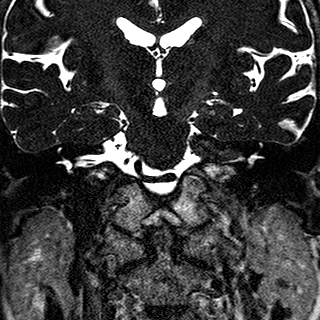
Routine clinical MRI of the inner ear region (coronal, 1.5 T), woman; right side of the patient on the left.
High-resolution T2-weighted (DRIVE), slice 42 of 80 (counted from the front, 0.6 mm apart).
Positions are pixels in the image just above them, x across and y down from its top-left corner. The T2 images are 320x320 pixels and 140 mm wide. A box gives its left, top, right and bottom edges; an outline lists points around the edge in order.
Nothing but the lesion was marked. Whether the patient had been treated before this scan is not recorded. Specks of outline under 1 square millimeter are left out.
Vestibular schwannoma (acoustic neuroma) on the left, outline (x=191, y=143), (x=192, y=151), (x=197, y=156), (x=209, y=158), (x=211, y=161), (x=218, y=162), (x=218, y=164), (x=220, y=162), (x=227, y=162), (x=227, y=160), (x=237, y=159), (x=239, y=153), (x=230, y=150), (x=230, y=148), (x=217, y=148), (x=214, y=146), (x=213, y=141), (x=205, y=135), (x=196, y=135). On this slice it is 22 mm along its longest axis and 11 mm across. It is darker than the cerebrospinal fluid.
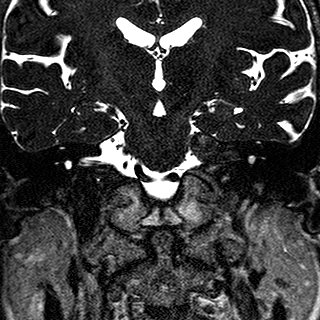
Slice 44 of 80, 1.2 mm further back.
Tumor: outline (x=192, y=136), (x=192, y=143), (x=190, y=143), (x=192, y=151), (x=196, y=154), (x=198, y=160), (x=202, y=162), (x=222, y=164), (x=222, y=162), (x=237, y=159), (x=239, y=156), (x=238, y=153), (x=229, y=151), (x=229, y=148), (x=218, y=148), (x=215, y=145), (x=215, y=140), (x=208, y=135), (x=196, y=133), (x=196, y=135). On this slice it is 22 mm along its longest axis and 12 mm across. Its signal is lower than that of CSF on this sequence.
These levels pass through the front part of a left vestibular schwannoma (acoustic neuroma) that spans 16 mm from front to back.